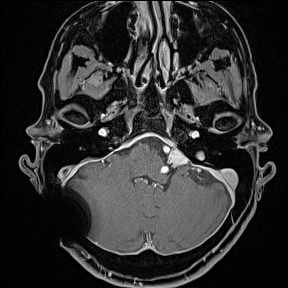
Axial 3 T MRI through the temporal bones and posterior fossa of a female patient; standard radiological display.
Slice 15 of 44, post-gadolinium T1-weighted (1 mm spacing, numbered from below).
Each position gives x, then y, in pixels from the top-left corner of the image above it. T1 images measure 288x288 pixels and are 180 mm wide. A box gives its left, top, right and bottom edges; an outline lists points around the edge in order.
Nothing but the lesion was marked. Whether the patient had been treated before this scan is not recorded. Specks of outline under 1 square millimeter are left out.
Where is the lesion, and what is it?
Vestibular schwannoma (acoustic neuroma) on the left, outline (x=171, y=149), (x=171, y=152), (x=168, y=157), (x=168, y=163), (x=170, y=165), (x=183, y=166), (x=183, y=165), (x=186, y=165), (x=189, y=162), (x=189, y=159), (x=187, y=158), (x=187, y=156), (x=178, y=147), (x=175, y=147), (x=175, y=148). It measures 14 x 12 mm on this slice (longest diameter and the width at right angles to it). The lesion enhances.
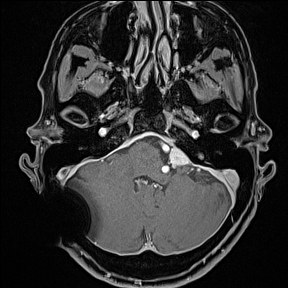
Slice 16 of 44, 1 mm higher.
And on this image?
Schwannoma, outline (x=172, y=147), (x=172, y=149), (x=170, y=150), (x=169, y=162), (x=170, y=162), (x=170, y=165), (x=173, y=167), (x=173, y=169), (x=189, y=165), (x=190, y=164), (x=189, y=157), (x=181, y=149), (x=179, y=149), (x=175, y=146). It measures 15 x 12 mm on this slice (longest diameter and the width at right angles to it). It is bright after contrast.
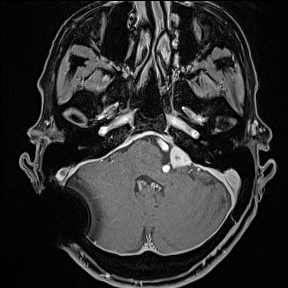
Slice 17 of 44, 1 mm higher.
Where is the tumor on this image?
Schwannoma, outline (x=174, y=145), (x=173, y=148), (x=171, y=149), (x=171, y=152), (x=170, y=152), (x=171, y=166), (x=174, y=169), (x=178, y=169), (x=180, y=167), (x=185, y=167), (x=185, y=166), (x=191, y=165), (x=190, y=156), (x=179, y=146). It measures 16 x 13 mm on this slice (longest diameter and the width at right angles to it).
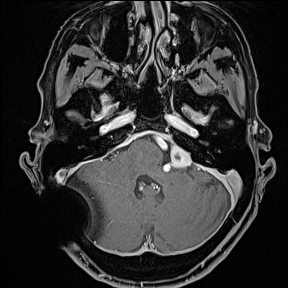
Slice 18 of 44, 1 mm higher.
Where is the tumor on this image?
Schwannoma, outline (x=171, y=144), (x=171, y=147), (x=170, y=147), (x=171, y=165), (x=177, y=169), (x=185, y=169), (x=185, y=168), (x=188, y=168), (x=189, y=166), (x=191, y=166), (x=191, y=164), (x=193, y=163), (x=191, y=154), (x=186, y=152), (x=182, y=147), (x=180, y=147), (x=176, y=144). It measures 18 x 14 mm on this slice (longest diameter and the width at right angles to it).
These levels pass through the lower part of a left vestibular schwannoma (acoustic neuroma) that spans 24 mm from bottom to top.